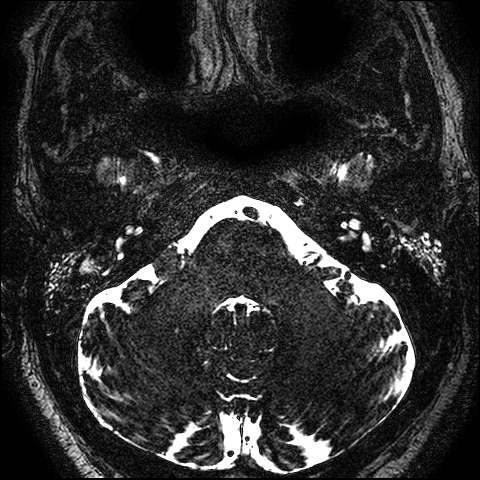
Axial 3 T MRI through the temporal bones and posterior fossa of a man; standard radiological display.
High-resolution T2-weighted (DRIVE) image, slice 19/45 from the bottom; slice spacing 0.4 mm.
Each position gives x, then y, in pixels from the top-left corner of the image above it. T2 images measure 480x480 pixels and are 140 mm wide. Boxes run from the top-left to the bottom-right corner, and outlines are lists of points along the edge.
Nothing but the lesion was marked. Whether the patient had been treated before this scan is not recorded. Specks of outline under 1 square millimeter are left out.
Acoustic neuroma (vestibular schwannoma) on the right, box left=154, top=247, right=181, bottom=279. It measures 10 x 8 mm on this slice (longest diameter and the width at right angles to it). Compared with the bright fluid it appears gray.
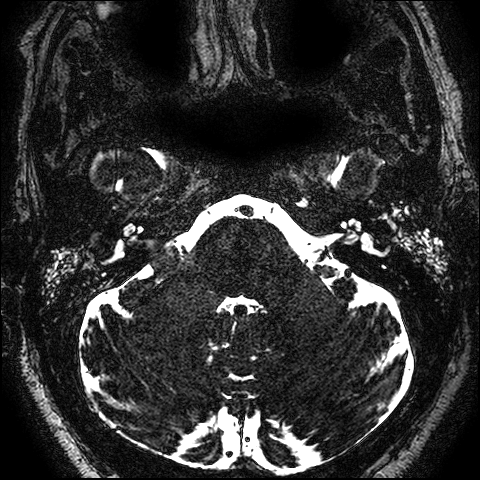
Slice 22 of 45, 1.2 mm higher.
Tumor: box left=145, top=240, right=180, bottom=278. It measures 13 x 11 mm on this slice (longest diameter and the width at right angles to it).
These levels pass through the middle part of a right acoustic neuroma (vestibular schwannoma) that spans 9.2 mm from bottom to top.